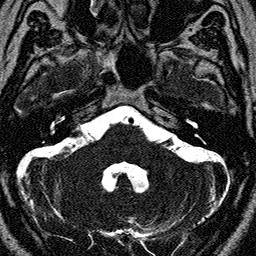
Axial 1 T MRI through the temporal bones and posterior fossa of a man; standard radiological display.
Slice 12 of 30, thin-slice T2-weighted (0.7 mm spacing, numbered from below).
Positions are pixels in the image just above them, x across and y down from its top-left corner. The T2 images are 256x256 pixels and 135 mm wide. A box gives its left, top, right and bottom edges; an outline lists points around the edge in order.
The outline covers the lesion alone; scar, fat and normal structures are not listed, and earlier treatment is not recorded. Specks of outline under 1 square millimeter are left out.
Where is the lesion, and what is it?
Acoustic neuroma (vestibular schwannoma) on the right, 2 parts, box [66, 123, 75, 129]; box [71, 132, 79, 137]. This is the lowest slice with a tumor outline.
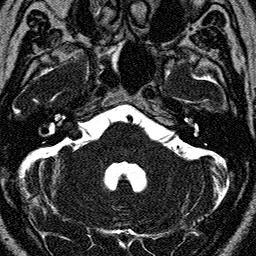
1.4 mm higher: slice 14/30.
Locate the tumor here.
Schwannoma, box [61, 120, 82, 141]. On this slice it is 13 mm along its longest axis and 9.4 mm across. It is darker than the cerebrospinal fluid.
These levels pass through the lower part of the tumor, which is 8.4 mm tall in all.